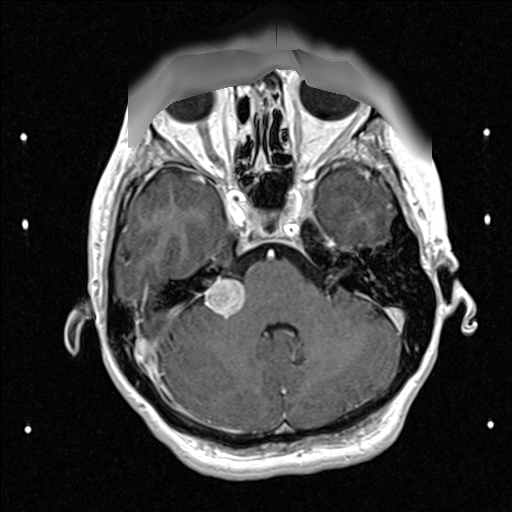
MRI through the posterior fossa, axial plane, 1.5 T. 63-year-old female patient; planning study for stereotactic radiosurgery. Anterior is up and the patient's left is on the viewer's right.
Slice 41 of 120, T1-weighted with contrast (1.5 mm spacing, numbered from below).
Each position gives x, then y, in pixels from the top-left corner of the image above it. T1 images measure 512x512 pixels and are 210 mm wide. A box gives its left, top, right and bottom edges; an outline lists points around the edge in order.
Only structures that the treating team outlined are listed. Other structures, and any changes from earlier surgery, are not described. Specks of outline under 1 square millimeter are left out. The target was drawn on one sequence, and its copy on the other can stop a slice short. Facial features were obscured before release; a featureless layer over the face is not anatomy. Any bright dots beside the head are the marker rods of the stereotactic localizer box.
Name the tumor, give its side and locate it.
Vestibular schwannoma on the right, outline (205 301), (207 290), (214 283), (222 279), (237 281), (244 286), (246 295), (243 306), (238 312), (231 316), (223 316), (215 313), (211 309). It measures 17 x 15 mm on this slice (longest diameter and the width at right angles to it). The lesion enhances fairly homogeneously.
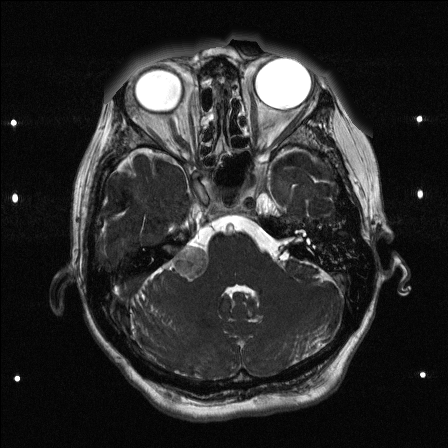
Nearly the same level, high-resolution T2-weighted (CISS), slice 23/80.
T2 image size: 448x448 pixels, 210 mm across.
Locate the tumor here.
The tumor on this image: outline (208 266), (205 272), (201 277), (196 279), (189 280), (177 272), (173 266), (174 257), (173 255), (176 249), (183 249), (188 247), (200 248), (207 253). It measures 18 x 16 mm on this slice (longest diameter and the width at right angles to it). It is darker than the cerebrospinal fluid.
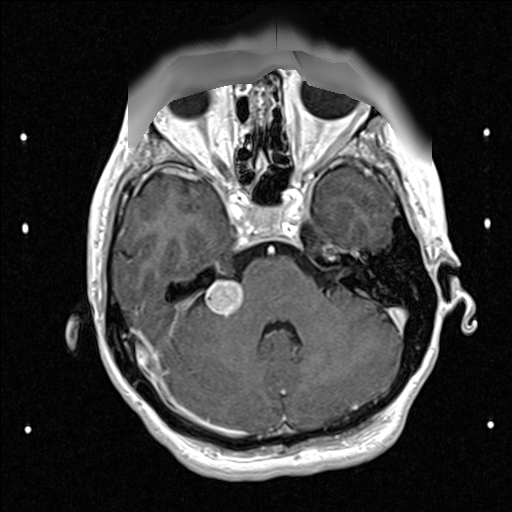
Next slice up, T1-weighted with contrast (42 of 120).
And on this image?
The tumor on this image: outline (231 314), (217 314), (212 311), (206 304), (205 298), (206 292), (217 280), (232 281), (242 286), (244 294), (243 302), (238 310). It measures 16 x 15 mm on this slice (longest diameter and the width at right angles to it). It enhances strongly and fairly evenly.
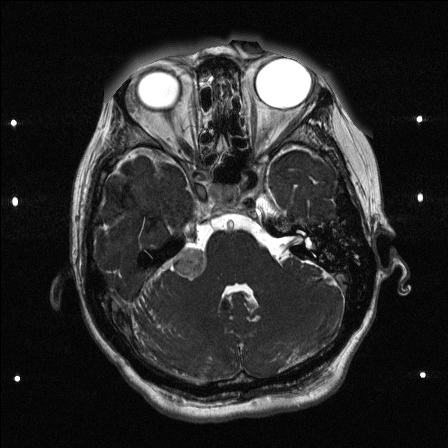
Nearly the same level, high-resolution T2-weighted (CISS), slice 24/80.
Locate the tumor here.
The tumor on this image: outline (205 253), (207 261), (206 267), (204 272), (198 277), (195 279), (185 278), (179 276), (174 270), (173 265), (174 258), (185 248), (197 248). It measures 16 x 15 mm on this slice (longest diameter and the width at right angles to it).
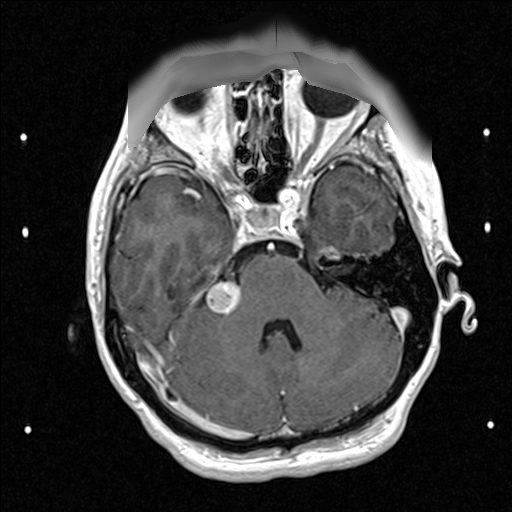
Next slice up, T1-weighted with contrast (43 of 120).
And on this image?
The tumor on this image: outline (241 291), (242 298), (240 302), (231 313), (224 314), (215 312), (208 306), (207 296), (209 291), (212 286), (220 282), (234 282). It measures 15 x 14 mm on this slice (longest diameter and the width at right angles to it). It enhances and is brighter than brain.
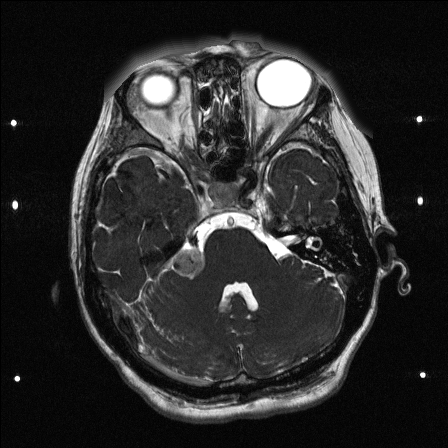
Nearly the same level, high-resolution T2-weighted (CISS), slice 25/80.
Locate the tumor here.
The tumor on this image: outline (205 257), (205 264), (204 268), (195 277), (189 278), (181 276), (174 269), (173 263), (175 258), (179 253), (185 249), (198 250). It measures 15 x 14 mm on this slice (longest diameter and the width at right angles to it).
These levels pass through the middle part of the tumor, which is 18 mm tall in all.